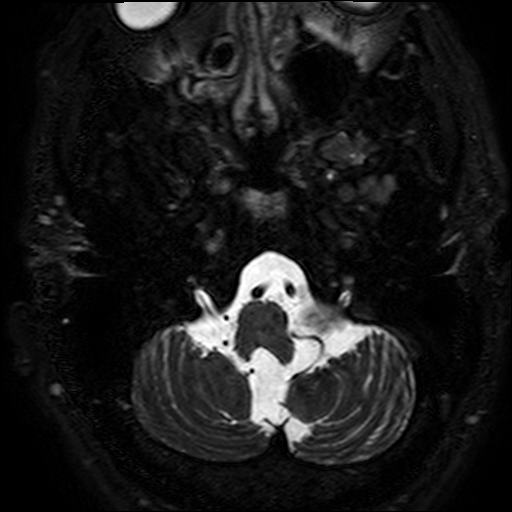
Axial MRI of the internal auditory canals at 3 T in a man, from routine clinical care. The patient's right is on the left of the image. The slices are somewhat oblique; heights and depths follow the stack.
Slice 12 of 60, T2-weighted (0.8 mm spacing, numbered from below).
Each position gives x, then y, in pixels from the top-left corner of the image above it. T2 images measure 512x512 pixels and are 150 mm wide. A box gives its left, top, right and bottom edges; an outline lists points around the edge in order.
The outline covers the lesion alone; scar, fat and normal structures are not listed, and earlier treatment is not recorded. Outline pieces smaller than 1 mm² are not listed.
On the patient's left side there is a vestibular schwannoma (acoustic neuroma): outline (295,319), (299,326), (303,328), (316,328), (324,337), (330,337), (332,333), (338,330), (346,330), (346,324), (344,320), (340,319), (339,317), (341,314), (340,306), (327,306), (323,303), (317,303), (315,306), (300,312). Longest in-plane diameter 15 mm, perpendicular width 9.8 mm. Its signal is lower than that of CSF on this sequence.
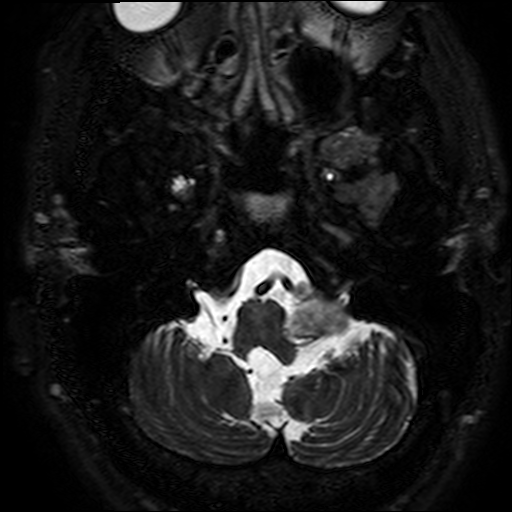
1.5 mm higher: slice 14/60.
Schwannoma, outline (297,285), (298,298), (292,307), (291,329), (296,337), (325,338), (347,326), (348,318), (343,313), (342,301), (330,301), (318,290), (308,288), (305,283). Longest in-plane diameter 19 mm, perpendicular width 17 mm. Its signal is lower than that of CSF on this sequence.
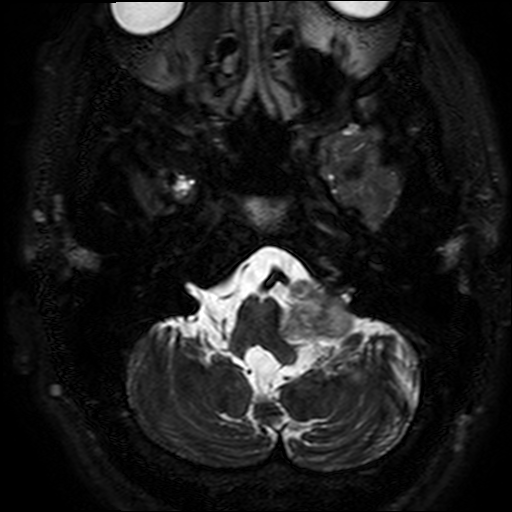
1.5 mm higher: slice 16/60.
Schwannoma, outline (293,286), (293,302), (285,322), (285,332), (289,338), (300,340), (311,337), (343,337), (349,333), (351,318), (341,301), (324,295), (307,282). Longest in-plane diameter 21 mm, perpendicular width 18 mm.
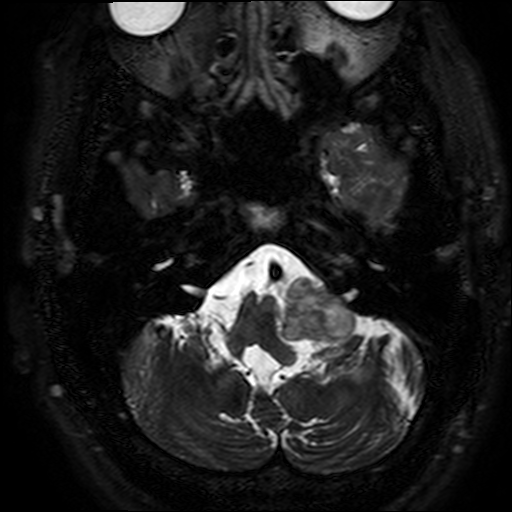
1.5 mm higher: slice 18/60.
Schwannoma, outline (284,292), (283,324), (280,328), (283,340), (295,342), (308,339), (337,344), (354,333), (355,315), (340,299), (330,296), (326,290), (317,288), (304,277), (295,278). Longest in-plane diameter 24 mm, perpendicular width 19 mm. Its signal is lower than that of CSF on this sequence.
These levels pass through the lower part of a left vestibular schwannoma (acoustic neuroma) that spans 33 mm from bottom to top.